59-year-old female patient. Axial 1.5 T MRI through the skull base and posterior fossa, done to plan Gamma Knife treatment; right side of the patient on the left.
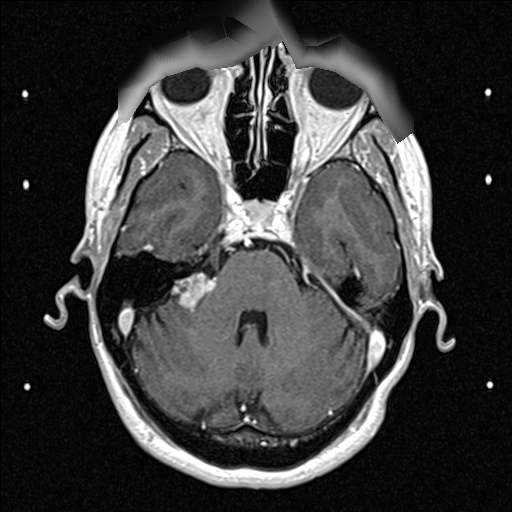
Post-gadolinium T1-weighted, slice 46 of 120 (counted upward, 1.5 mm apart).
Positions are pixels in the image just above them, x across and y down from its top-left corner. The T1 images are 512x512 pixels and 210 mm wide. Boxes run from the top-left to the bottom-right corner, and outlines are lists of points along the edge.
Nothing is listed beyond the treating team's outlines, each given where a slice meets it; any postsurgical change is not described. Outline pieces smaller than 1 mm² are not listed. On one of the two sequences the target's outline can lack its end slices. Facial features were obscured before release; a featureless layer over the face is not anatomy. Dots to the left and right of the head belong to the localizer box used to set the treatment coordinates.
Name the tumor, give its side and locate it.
Vestibular schwannoma (acoustic neuroma) on the right, box left=172, top=272, right=217, bottom=310. Longest in-plane diameter 19 mm, perpendicular width 14 mm. It enhances and is brighter than brain.
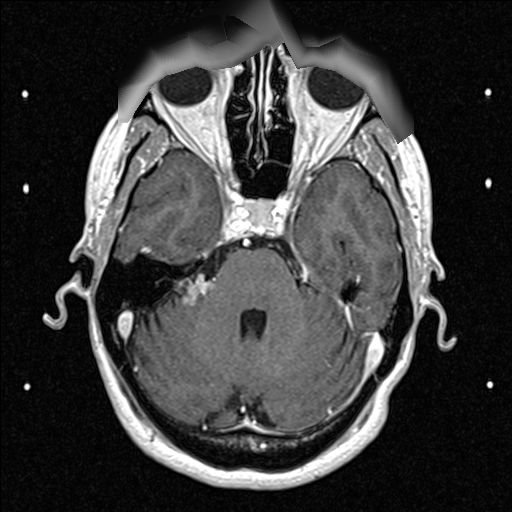
Post-gadolinium T1-weighted, one slice higher (47/120).
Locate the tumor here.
The tumor on this image: box left=173, top=274, right=214, bottom=306. Longest in-plane diameter 17 mm, perpendicular width 13 mm. It enhances unevenly, with darker areas inside.
These levels pass through the upper part of the tumor, which is 18 mm tall in all.